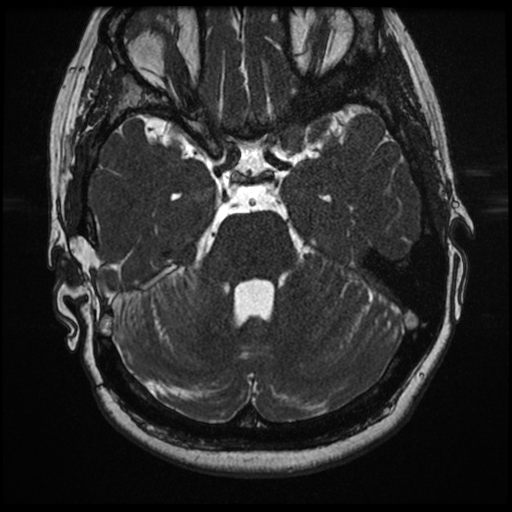
Axial 1.5 T MRI through the temporal bones and posterior fossa of a woman; standard radiological display.
Heavily T2-weighted 3D FIESTA, slice 79 of 116 (counted upward, 0.5 mm apart).
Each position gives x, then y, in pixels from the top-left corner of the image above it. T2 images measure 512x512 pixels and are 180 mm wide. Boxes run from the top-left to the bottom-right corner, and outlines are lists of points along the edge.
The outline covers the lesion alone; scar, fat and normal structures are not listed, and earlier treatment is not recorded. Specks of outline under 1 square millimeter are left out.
There is a right-sided vestibular schwannoma, outline (195, 244), (187, 244), (179, 253), (179, 265), (181, 268), (188, 268), (193, 265), (193, 263), (197, 257), (197, 250), (196, 250). It measures 9.7 x 6.3 mm on this slice (longest diameter and the width at right angles to it). It is darker than the cerebrospinal fluid.
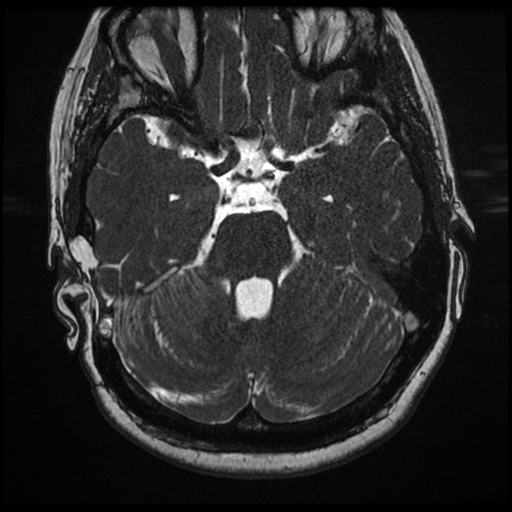
Slice 81 of 116.
Schwannoma, box [189, 248, 197, 259]. It measures 4.5 x 3.2 mm on this slice (longest diameter and the width at right angles to it).
These levels pass through the upper part of a right vestibular schwannoma that spans 18 mm from bottom to top.